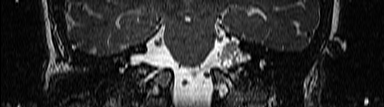
39-year-old female patient. Coronal views rebuilt from the axial 3D planning MRI (1.5 T), patient's right on the left.
Coronal view 1/3 (anterior first), high-resolution T2-weighted.
FINDINGS:
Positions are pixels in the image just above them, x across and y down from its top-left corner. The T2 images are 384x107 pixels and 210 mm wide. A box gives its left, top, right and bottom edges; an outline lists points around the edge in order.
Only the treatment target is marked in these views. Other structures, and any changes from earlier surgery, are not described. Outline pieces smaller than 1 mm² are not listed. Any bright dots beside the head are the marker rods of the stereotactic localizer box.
Left acoustic neuroma (vestibular schwannoma): box left=218, top=42, right=246, bottom=66. It measures 15 mm from side to side and 13 mm from top to bottom in this plane.
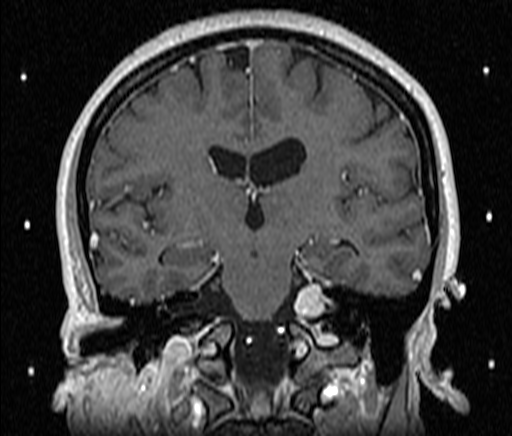
The same plane, contrast-enhanced T1-weighted 3D gradient-echo.
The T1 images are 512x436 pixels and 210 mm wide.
Schwannoma, box left=295, top=284, right=332, bottom=317. It measures 15 mm from side to side and 14 mm from top to bottom in this plane. It enhances and is brighter than brain.
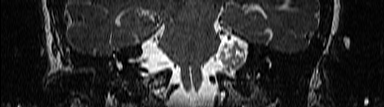
Coronal view 2/3 (anterior first), high-resolution T2-weighted.
Schwannoma, box left=218, top=41, right=245, bottom=71. It measures 15 mm from side to side and 16 mm from top to bottom in this plane.
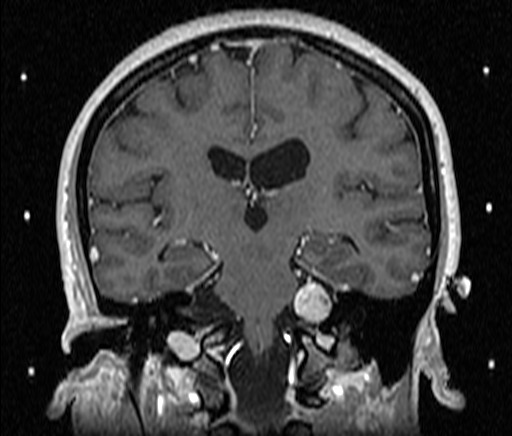
The same plane, contrast-enhanced T1-weighted 3D gradient-echo.
Schwannoma, box left=294, top=284, right=331, bottom=323. It measures 15 mm from side to side and 16 mm from top to bottom in this plane.
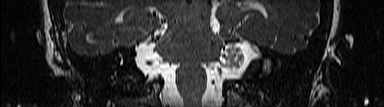
Coronal view 3/3 (anterior first), high-resolution T2-weighted.
Schwannoma, box left=221, top=45, right=244, bottom=69. It measures 13 mm from side to side and 13 mm from top to bottom in this plane.
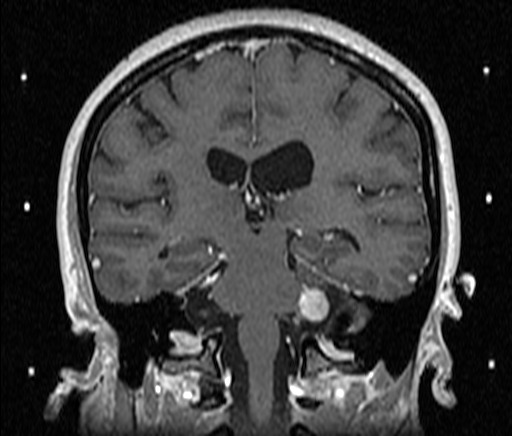
The same plane, contrast-enhanced T1-weighted 3D gradient-echo.
Schwannoma, box left=298, top=288, right=329, bottom=321. It measures 13 mm from side to side and 14 mm from top to bottom in this plane. Enhancement is strong and mostly uniform.
IMPRESSION:
Overall extent on T1: 16 mm transverse, 16 mm anteroposterior, 16 mm craniocaudal. Volume 1.9 cm³.